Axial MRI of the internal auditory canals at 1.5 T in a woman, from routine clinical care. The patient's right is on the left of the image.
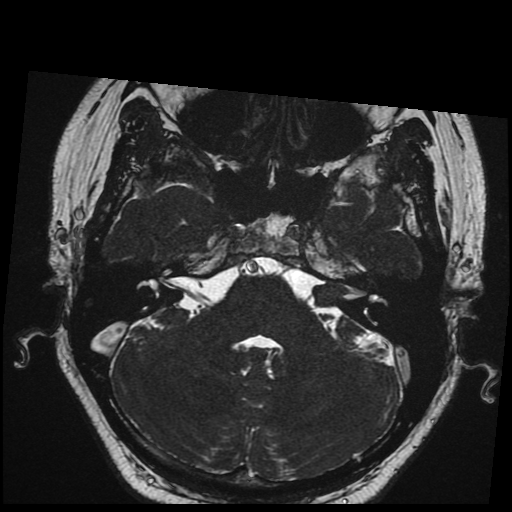
Slice 36 of 64, FIESTA (0.5 mm spacing, numbered from below).
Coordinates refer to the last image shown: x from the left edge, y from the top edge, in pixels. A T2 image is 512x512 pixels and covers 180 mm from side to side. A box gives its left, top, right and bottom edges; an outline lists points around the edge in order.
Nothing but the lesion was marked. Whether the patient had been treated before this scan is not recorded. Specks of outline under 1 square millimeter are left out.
On the patient's left side there is a vestibular schwannoma: box x1=312, y1=282, x2=349, y2=307. On this slice it is 13 mm along its longest axis and 9.3 mm across. Its signal is lower than that of CSF on this sequence.
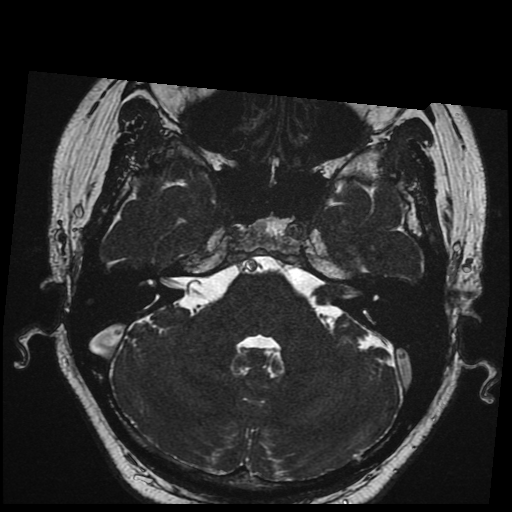
Slice 38 of 64.
The tumor on this image: box x1=312, y1=284, x2=345, y2=305. On this slice it is 12 mm along its longest axis and 7.6 mm across.
These levels pass through the upper part of the tumor, which is 6 mm tall in all.